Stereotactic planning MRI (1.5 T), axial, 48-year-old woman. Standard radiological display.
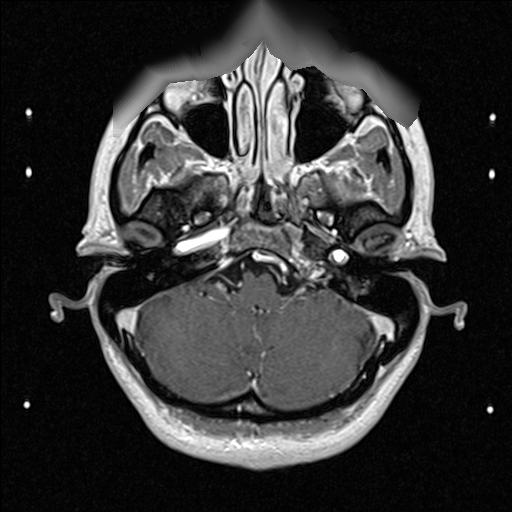
Contrast-enhanced T1-weighted, slice 33 of 120 (counted upward, 1.5 mm apart).
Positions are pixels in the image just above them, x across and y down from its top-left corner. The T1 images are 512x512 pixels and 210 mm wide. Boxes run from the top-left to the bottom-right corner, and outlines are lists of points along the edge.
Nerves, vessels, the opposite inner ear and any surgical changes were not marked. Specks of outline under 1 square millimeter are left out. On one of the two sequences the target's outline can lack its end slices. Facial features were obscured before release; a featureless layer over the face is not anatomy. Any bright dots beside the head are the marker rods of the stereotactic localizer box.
The tumor's outline lies higher up; there is none on this slice.
Cochlea on the right, box [165, 259, 178, 267].
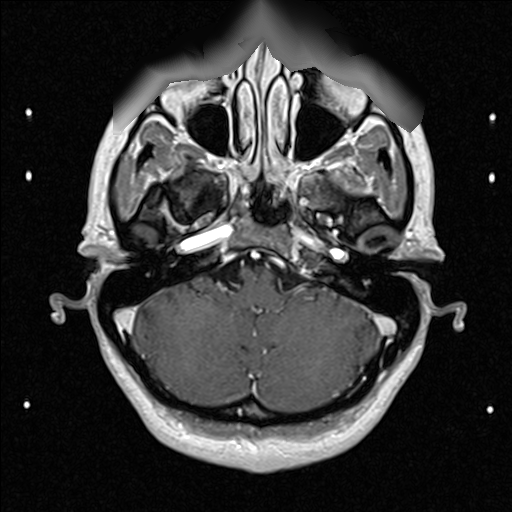
Next slice up, contrast-enhanced T1-weighted (34 of 120).
Cochlea on the right, box [172, 258, 181, 264].
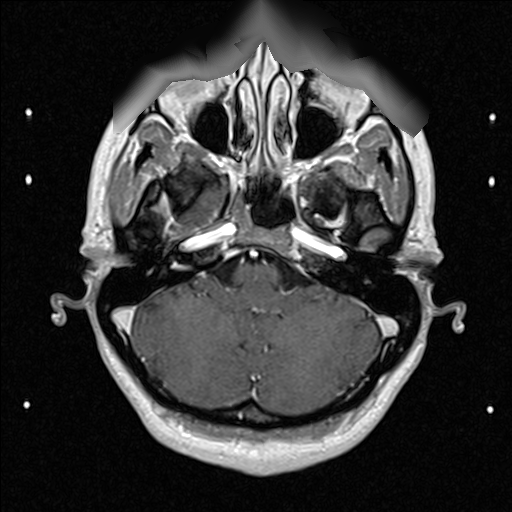
Next slice up, contrast-enhanced T1-weighted (35 of 120).
There is a right-sided vestibular schwannoma, 2 parts, box [171, 262, 190, 270]; box [198, 272, 205, 278]. The lesion enhances. This is the lowest slice with a tumor outline.
Cochlea on the right, 2 parts, box [167, 255, 175, 264]; box [175, 257, 181, 262].
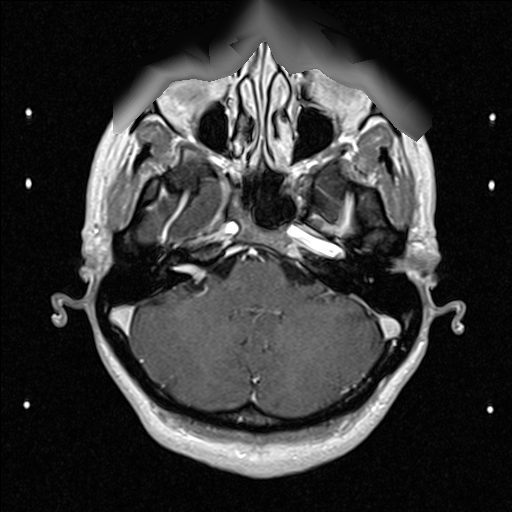
Next slice up, contrast-enhanced T1-weighted (36 of 120).
Schwannoma, outline (207, 273), (206, 276), (197, 284), (195, 283), (195, 279), (193, 278), (192, 275), (188, 273), (176, 271), (172, 268), (174, 266), (182, 265), (192, 265), (205, 270). It measures 14 x 7.6 mm on this slice (longest diameter and the width at right angles to it). It enhances strongly and fairly evenly.
Cochlea on the right, box [168, 257, 175, 264].
The tumor is at its widest on T1 slice 35: 15 x 3.1 mm. Over all slices it is 6 mm tall, with a volume of 0.20 cm³.
At its closest, the tumor reaches to within a millimeter of the cochlea.